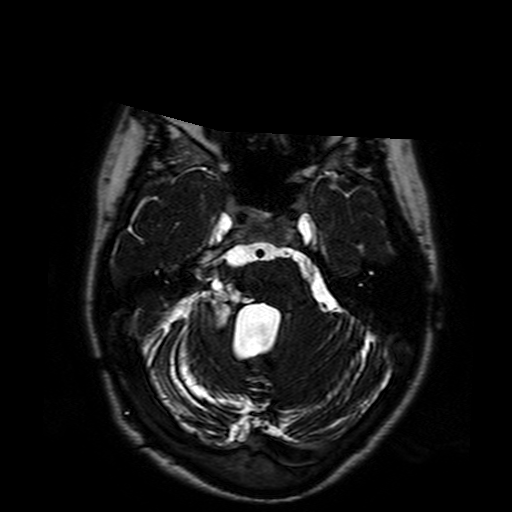
Routine clinical MRI of the inner ear region (axial, 1.5 T), female patient; right side of the patient on the left.
High-resolution T2-weighted (DRIVE), slice 49 of 77 (counted upward, 0.7 mm apart).
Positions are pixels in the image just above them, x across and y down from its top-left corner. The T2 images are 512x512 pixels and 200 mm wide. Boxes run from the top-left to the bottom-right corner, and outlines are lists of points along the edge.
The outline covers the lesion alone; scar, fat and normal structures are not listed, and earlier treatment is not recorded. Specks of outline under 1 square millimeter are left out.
On the patient's right side there is a vestibular schwannoma: outline (220 260), (205 267), (203 277), (212 279), (211 289), (215 296), (211 302), (211 314), (217 328), (225 329), (232 313), (230 303), (245 304), (254 300), (245 298), (236 286), (227 283), (231 268). It measures 27 x 19 mm on this slice (longest diameter and the width at right angles to it).
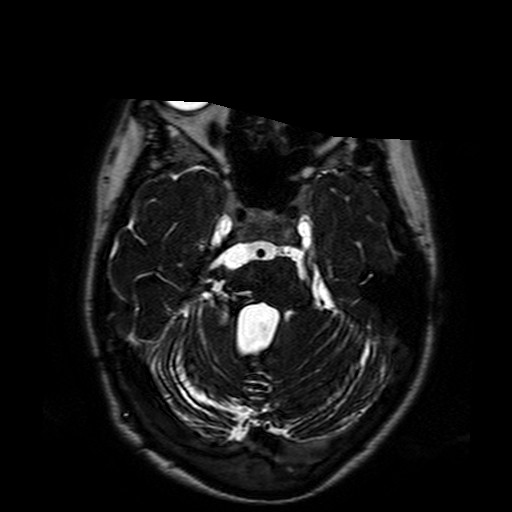
Slice 51 of 77.
The tumor on this image: outline (217 266), (209 271), (209 278), (214 279), (211 292), (201 296), (215 309), (217 323), (228 325), (230 307), (226 302), (237 302), (238 296), (253 299), (253 292), (233 292), (231 298), (223 288), (230 270). It measures 23 x 20 mm on this slice (longest diameter and the width at right angles to it).
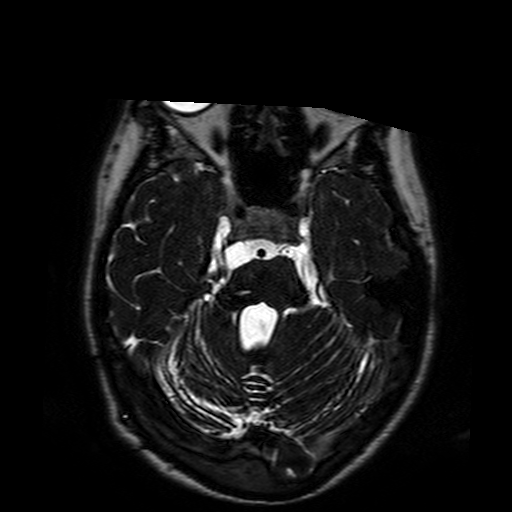
Slice 53 of 77.
The tumor on this image: 2 parts, outline (228 268), (222 266), (216 272), (207 274), (207 278), (213 283), (213 285), (211 286), (211 293), (206 294), (203 299), (205 302), (211 302), (214 300), (215 294), (222 288), (223 284), (227 280); box {"x1": 235, "y1": 290, "x2": 249, "y2": 296}.
These levels pass through the upper part of the tumor, which is 13 mm tall in all.